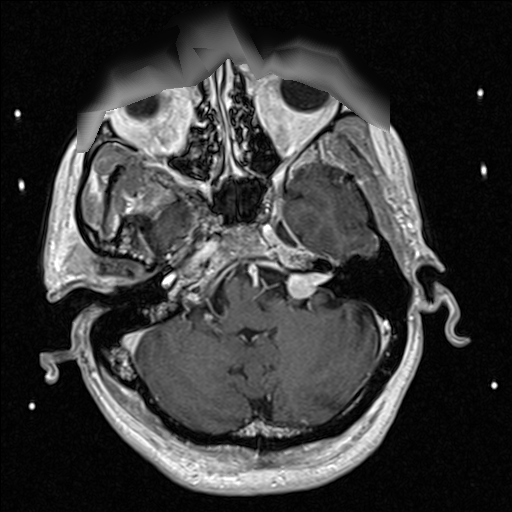
63-year-old male patient. Axial 1.5 T MRI through the skull base and posterior fossa, done to plan Gamma Knife treatment; right side of the patient on the left.
Contrast-enhanced T1-weighted 3D gradient-echo image, slice 38/120 from the bottom; slice spacing 1.5 mm.
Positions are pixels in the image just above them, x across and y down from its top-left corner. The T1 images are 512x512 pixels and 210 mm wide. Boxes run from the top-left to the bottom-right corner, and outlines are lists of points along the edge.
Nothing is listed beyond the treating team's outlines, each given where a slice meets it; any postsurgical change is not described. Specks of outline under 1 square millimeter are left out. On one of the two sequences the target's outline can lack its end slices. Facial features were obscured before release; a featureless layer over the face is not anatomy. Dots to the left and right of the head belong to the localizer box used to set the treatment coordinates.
On the patient's left side there is an acoustic neuroma (vestibular schwannoma): box x1=287, y1=273, x2=332, y2=299. Longest in-plane diameter 19 mm, perpendicular width 11 mm. It enhances strongly and fairly evenly.
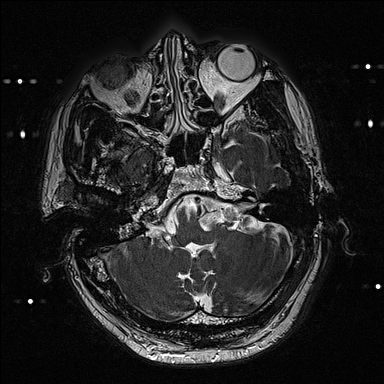
The matching thin-slice T2-weighted TSE slice (16 of 40).
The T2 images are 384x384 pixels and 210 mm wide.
Schwannoma, box x1=223, y1=202, x2=256, y2=221. Longest in-plane diameter 19 mm, perpendicular width 10 mm.
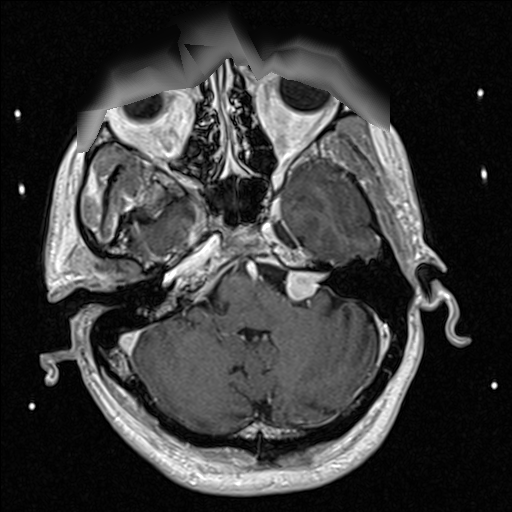
Slice 39 of 120, contrast-enhanced T1-weighted 3D gradient-echo.
Schwannoma, box x1=286, y1=272, x2=326, y2=301. Longest in-plane diameter 18 mm, perpendicular width 13 mm. Enhancement is strong and mostly uniform.
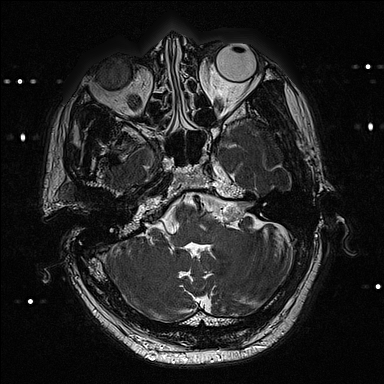
The matching thin-slice T2-weighted TSE slice (17 of 40).
Schwannoma, box x1=222, y1=201, x2=253, y2=222. Longest in-plane diameter 18 mm, perpendicular width 12 mm.
Left acoustic neuroma (vestibular schwannoma), 19 x 11 mm at its widest on T1, 14 mm craniocaudally; volume 1.3 cm³.